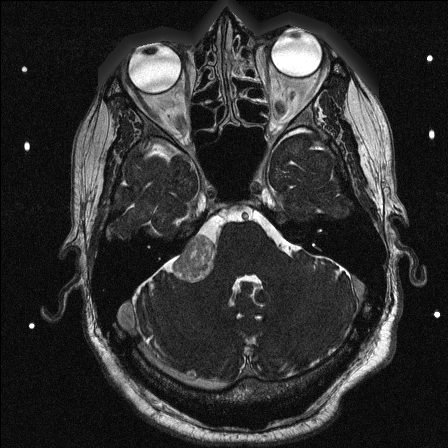
51-year-old male patient. Axial 1.5 T MRI through the skull base and posterior fossa, done to plan Gamma Knife treatment; right side of the patient on the left.
Thin-slice T2-weighted CISS, slice 32 of 80 (counted upward, 1.5 mm apart).
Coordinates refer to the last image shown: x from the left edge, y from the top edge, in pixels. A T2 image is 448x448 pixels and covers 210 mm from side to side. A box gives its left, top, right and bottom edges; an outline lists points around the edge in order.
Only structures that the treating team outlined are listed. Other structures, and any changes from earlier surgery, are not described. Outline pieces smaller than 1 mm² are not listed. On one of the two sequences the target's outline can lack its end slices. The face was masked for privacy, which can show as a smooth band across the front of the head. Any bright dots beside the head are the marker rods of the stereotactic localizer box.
Right vestibular schwannoma: box (x1=172 y1=234 x2=214 y2=283). On this slice it is 24 mm along its longest axis and 17 mm across. Compared with the bright fluid it appears gray.
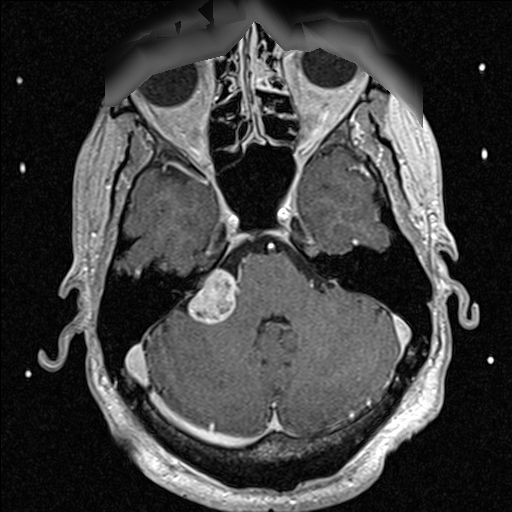
Contrast-enhanced T1-weighted image at about the same level (slice 45 of 120).
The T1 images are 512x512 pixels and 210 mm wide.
Tumor: box (x1=188 y1=269 x2=236 y2=325). On this slice it is 24 mm along its longest axis and 17 mm across. It is bright after contrast.
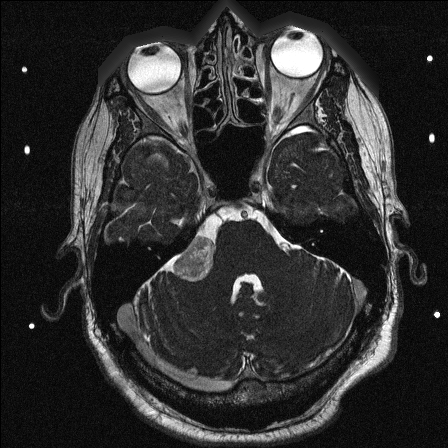
Slice 33 of 80, thin-slice T2-weighted CISS.
Tumor: box (x1=174 y1=236 x2=213 y2=282). On this slice it is 23 mm along its longest axis and 16 mm across. It is darker than the cerebrospinal fluid.
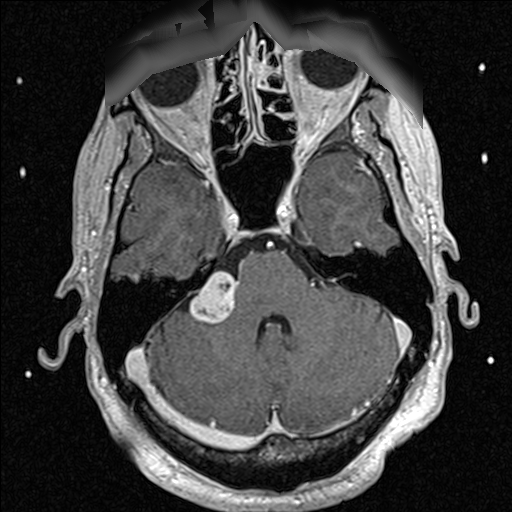
Contrast-enhanced T1-weighted image at about the same level (slice 46 of 120).
Tumor: box (x1=190 y1=271 x2=235 y2=324). On this slice it is 23 mm along its longest axis and 16 mm across. The lesion enhances.
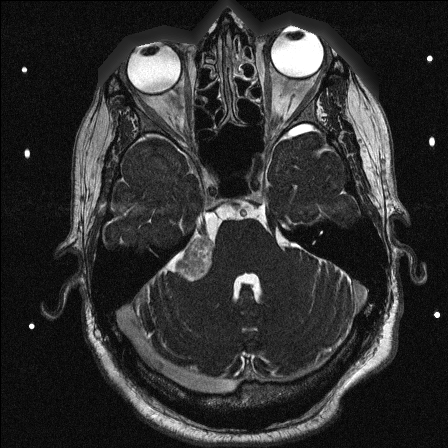
Slice 34 of 80, thin-slice T2-weighted CISS.
Tumor: box (x1=175 y1=238 x2=212 y2=281). On this slice it is 21 mm along its longest axis and 15 mm across. Its signal is lower than that of CSF on this sequence.
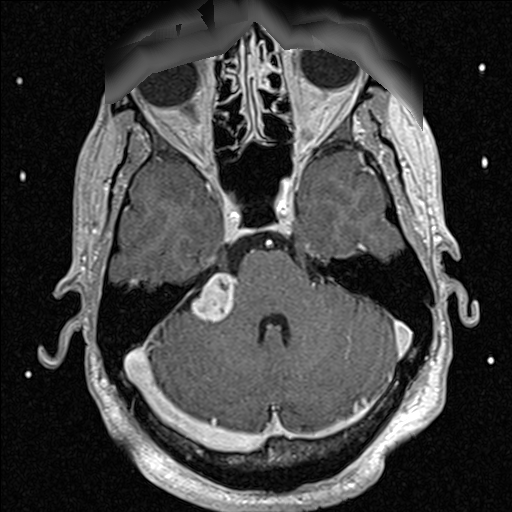
Contrast-enhanced T1-weighted image at about the same level (slice 47 of 120).
Tumor: box (x1=191 y1=273 x2=234 y2=323). On this slice it is 22 mm along its longest axis and 15 mm across. It is bright after contrast.
These levels pass through the middle part of a right vestibular schwannoma that spans 18 mm from bottom to top.